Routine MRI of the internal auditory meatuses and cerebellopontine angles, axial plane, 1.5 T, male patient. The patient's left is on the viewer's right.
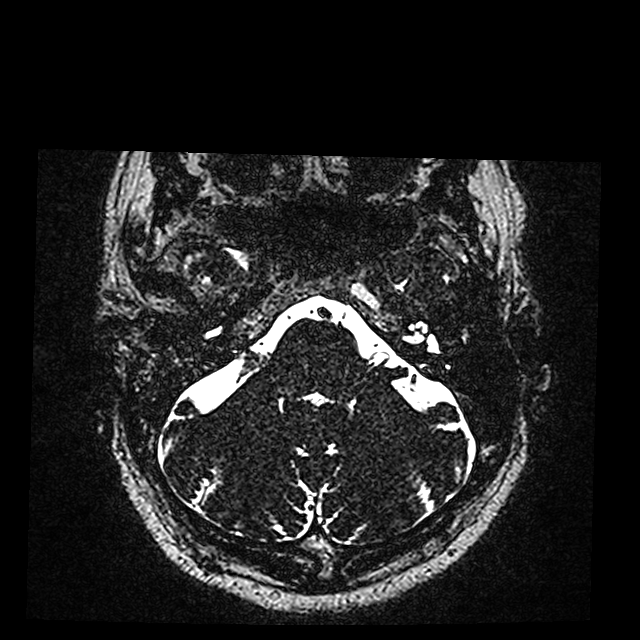
Slice 25 of 72, T2-weighted 3D SPACE (0.6 mm spacing, numbered from below).
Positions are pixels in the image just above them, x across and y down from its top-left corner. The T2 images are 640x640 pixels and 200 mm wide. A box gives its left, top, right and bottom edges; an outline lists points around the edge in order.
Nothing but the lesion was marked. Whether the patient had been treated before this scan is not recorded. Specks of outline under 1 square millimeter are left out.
Right vestibular schwannoma: box (x1=245 y1=352 x2=259 y2=362). Longest in-plane diameter 4.5 mm, perpendicular width 3.1 mm.
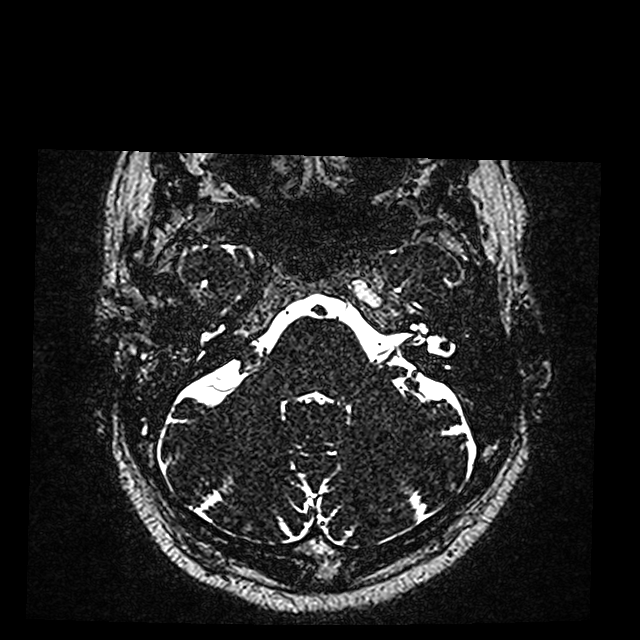
1.2 mm higher: slice 27/72.
Schwannoma, outline (253,346), (244,348), (244,350), (242,352), (237,354), (237,358), (240,361), (240,372), (241,373), (246,370), (247,365), (257,363), (257,354), (255,354). Longest in-plane diameter 9.2 mm, perpendicular width 6.8 mm.
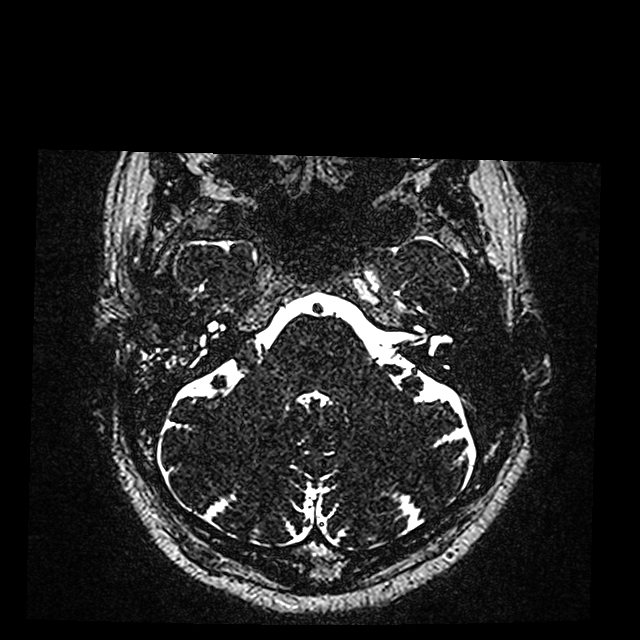
1.2 mm higher: slice 29/72.
Schwannoma, outline (240,341), (240,343), (237,345), (236,350), (234,352), (235,359), (236,359), (238,365), (240,365), (241,367), (245,367), (248,369), (253,369), (258,362), (258,354), (257,354), (257,349), (255,347), (255,344), (253,341). Longest in-plane diameter 9.6 mm, perpendicular width 7.6 mm. Compared with the bright fluid it appears gray.
These levels pass through the lower part of a right vestibular schwannoma that spans 8.4 mm from bottom to top.